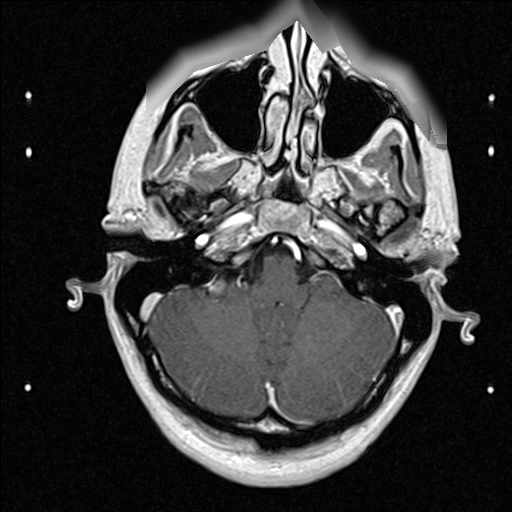
Stereotactic planning MRI (1.5 T), axial, 45-year-old female patient. Standard radiological display.
Contrast-enhanced T1-weighted 3D gradient-echo, slice 29 of 120 (counted upward, 1.5 mm apart).
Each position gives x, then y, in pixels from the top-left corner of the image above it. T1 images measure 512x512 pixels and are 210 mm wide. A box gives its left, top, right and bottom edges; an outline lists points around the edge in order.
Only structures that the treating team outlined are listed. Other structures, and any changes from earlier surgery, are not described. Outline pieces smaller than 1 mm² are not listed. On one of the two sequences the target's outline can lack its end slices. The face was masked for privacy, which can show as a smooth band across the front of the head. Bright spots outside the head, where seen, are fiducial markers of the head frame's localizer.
Right vestibular schwannoma: box {"left": 210, "top": 280, "right": 227, "bottom": 293}. Longest in-plane diameter 7.7 mm, perpendicular width 4.9 mm. It enhances and is brighter than brain. This slice clips the lower edge of the tumor.
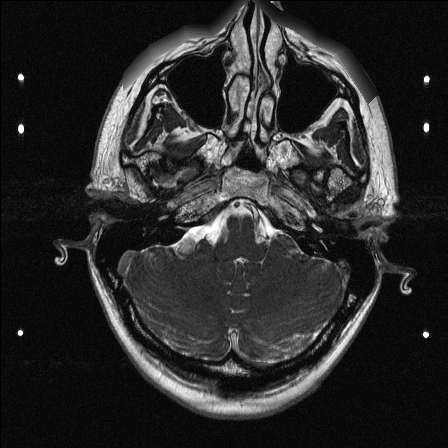
The matching CISS slice (25 of 80).
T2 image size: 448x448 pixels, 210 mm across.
The tumor on this image: box {"left": 179, "top": 236, "right": 195, "bottom": 252}. Longest in-plane diameter 8.7 mm, perpendicular width 6.6 mm. It is darker than the cerebrospinal fluid.
The right cochlea: box {"left": 159, "top": 216, "right": 167, "bottom": 220}.
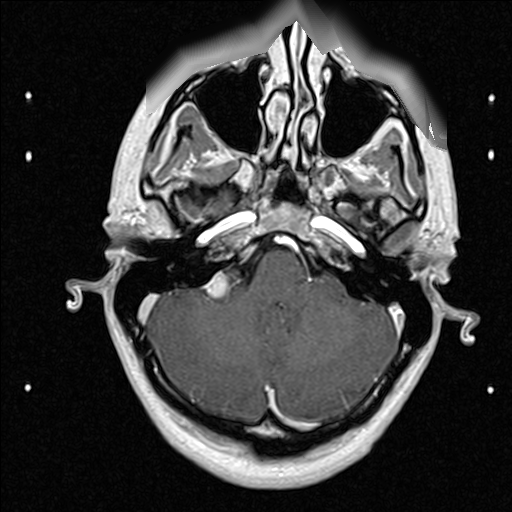
Slice 30 of 120, contrast-enhanced T1-weighted 3D gradient-echo.
The tumor on this image: box {"left": 208, "top": 275, "right": 228, "bottom": 298}. Longest in-plane diameter 9.9 mm, perpendicular width 7.9 mm. The lesion enhances fairly homogeneously.
The right cochlea: box {"left": 189, "top": 252, "right": 197, "bottom": 258}.
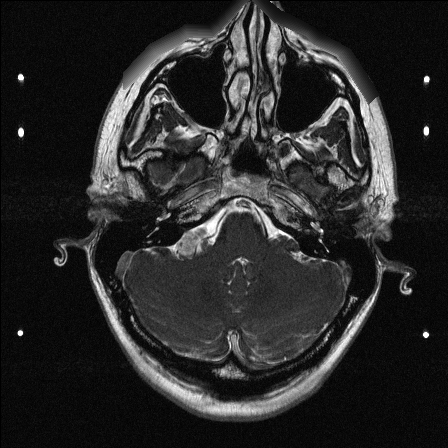
The matching CISS slice (26 of 80).
The tumor on this image: box {"left": 177, "top": 230, "right": 203, "bottom": 256}. Longest in-plane diameter 14 mm, perpendicular width 9.4 mm. Compared with the bright fluid it appears gray.
The right cochlea: box {"left": 165, "top": 213, "right": 170, "bottom": 218}.
These levels pass through the lower part of a right vestibular schwannoma that spans 20 mm from bottom to top.
Over all slices, the tumor's outline comes within 1 mm of the cochlea's.